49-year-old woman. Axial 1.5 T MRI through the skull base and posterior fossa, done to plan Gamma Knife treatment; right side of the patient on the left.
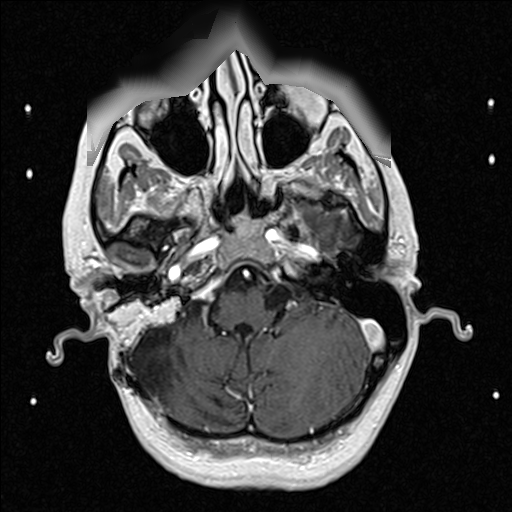
Post-gadolinium T1-weighted image, slice 31/120 from the bottom; slice spacing 1.5 mm.
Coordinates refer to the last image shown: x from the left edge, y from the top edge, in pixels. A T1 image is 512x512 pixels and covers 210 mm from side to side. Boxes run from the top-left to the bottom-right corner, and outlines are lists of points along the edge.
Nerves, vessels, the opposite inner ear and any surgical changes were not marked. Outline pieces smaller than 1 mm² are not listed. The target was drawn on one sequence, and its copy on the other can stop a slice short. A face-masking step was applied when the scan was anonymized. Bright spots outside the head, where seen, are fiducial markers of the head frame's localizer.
On the patient's right side there is a vestibular schwannoma (acoustic neuroma): box [206, 293, 215, 302]. Longest in-plane diameter 3.9 mm, perpendicular width 3.4 mm. It enhances and is brighter than brain. This is the lowest slice with a tumor outline.
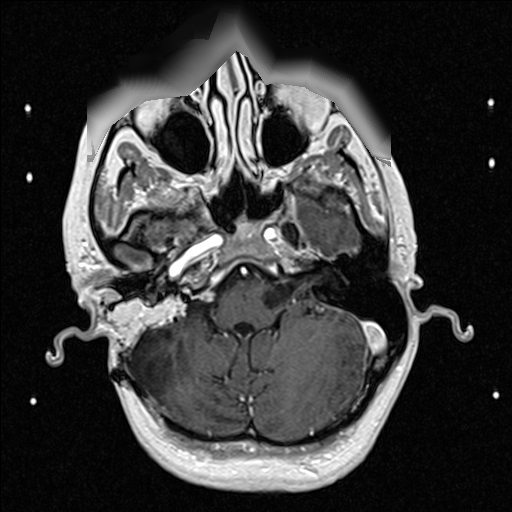
Next slice up, post-gadolinium T1-weighted (32 of 120).
Tumor: box [204, 291, 215, 302]. Longest in-plane diameter 4.7 mm, perpendicular width 4.6 mm. The lesion enhances.
These levels pass through the lower part of a right vestibular schwannoma (acoustic neuroma) that spans 18 mm from bottom to top.